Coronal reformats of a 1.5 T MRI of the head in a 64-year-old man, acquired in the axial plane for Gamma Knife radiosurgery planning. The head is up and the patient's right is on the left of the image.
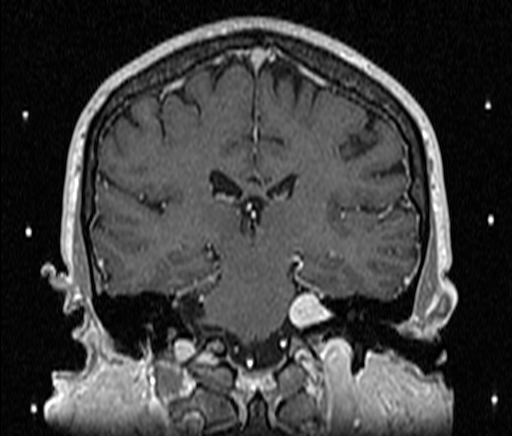
T1-weighted with contrast, coronal plane 1 of 3, front to back.
Findings:
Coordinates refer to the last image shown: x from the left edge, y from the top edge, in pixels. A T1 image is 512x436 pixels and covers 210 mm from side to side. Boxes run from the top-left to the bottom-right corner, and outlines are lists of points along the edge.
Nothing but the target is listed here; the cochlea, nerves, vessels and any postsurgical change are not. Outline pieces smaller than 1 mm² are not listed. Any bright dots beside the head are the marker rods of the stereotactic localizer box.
Left vestibular schwannoma (acoustic neuroma): box (x1=290 y1=294 x2=331 y2=327). Transverse 17 mm, craniocaudal 14 mm in this plane. Enhancement is strong and mostly uniform.
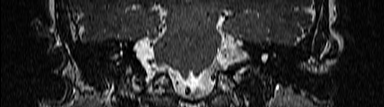
The same plane, thin-slice T2-weighted TSE.
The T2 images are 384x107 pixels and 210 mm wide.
Schwannoma, box (x1=218 y1=42 x2=249 y2=67). Transverse 17 mm, craniocaudal 14 mm in this plane.
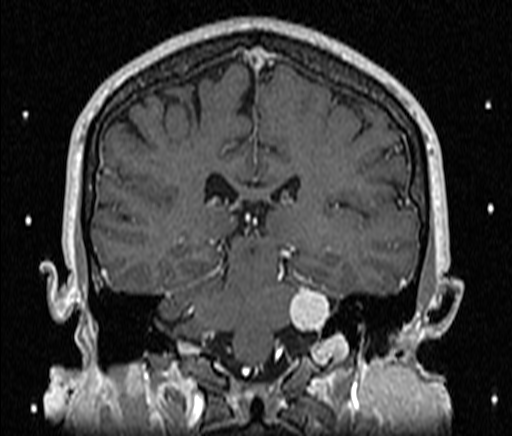
T1-weighted with contrast, coronal plane 2 of 3, front to back.
Schwannoma, box (x1=290 y1=291 x2=329 y2=331). Transverse 16 mm, craniocaudal 16 mm in this plane. Enhancement is strong and mostly uniform.
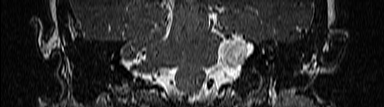
The same plane, thin-slice T2-weighted TSE.
Schwannoma, box (x1=218 y1=40 x2=247 y2=70). Transverse 16 mm, craniocaudal 16 mm in this plane.
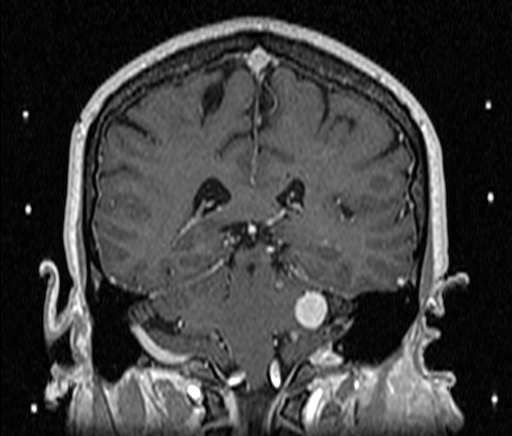
T1-weighted with contrast, coronal plane 3 of 3, front to back.
Schwannoma, box (x1=295 y1=291 x2=327 y2=329). Transverse 13 mm, craniocaudal 16 mm in this plane.
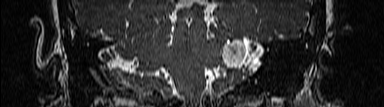
The same plane, thin-slice T2-weighted TSE.
Schwannoma, box (x1=222 y1=40 x2=246 y2=68). Transverse 13 mm, craniocaudal 15 mm in this plane.
IMPRESSION:
From the outlines on all axial T1 slices, the tumor spans 20 mm from side to side, 18 mm from front to back and 16 mm from bottom to top; its volume is 2.5 cm³.